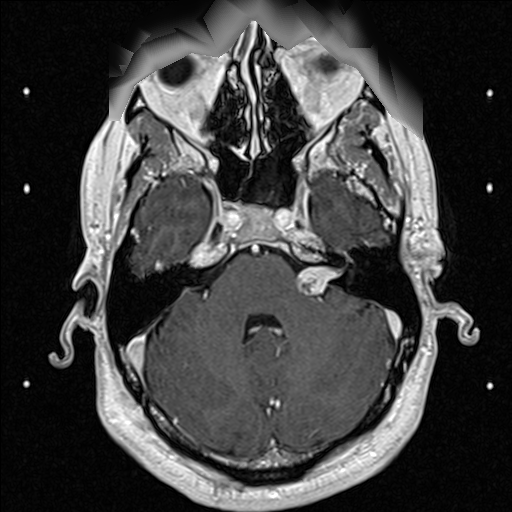
52-year-old male patient. Axial 1.5 T MRI through the skull base and posterior fossa, done to plan Gamma Knife treatment; right side of the patient on the left.
Contrast-enhanced T1-weighted 3D gradient-echo, slice 37 of 120 (counted upward, 1.5 mm apart).
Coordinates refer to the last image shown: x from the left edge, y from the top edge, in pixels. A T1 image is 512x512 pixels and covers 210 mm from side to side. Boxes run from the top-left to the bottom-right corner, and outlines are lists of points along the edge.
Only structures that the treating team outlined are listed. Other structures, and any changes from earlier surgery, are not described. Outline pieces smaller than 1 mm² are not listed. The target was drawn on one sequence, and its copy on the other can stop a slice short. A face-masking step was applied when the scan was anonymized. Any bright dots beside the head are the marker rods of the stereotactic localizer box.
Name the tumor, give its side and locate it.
On the patient's left side there is an acoustic neuroma (vestibular schwannoma): box (x1=297 y1=267 x2=341 y2=295). Longest in-plane diameter 19 mm, perpendicular width 12 mm. Enhancement is heterogeneous, with some poorly enhancing parts.
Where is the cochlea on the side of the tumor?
Left cochlea: box (x1=338 y1=261 x2=344 y2=265).
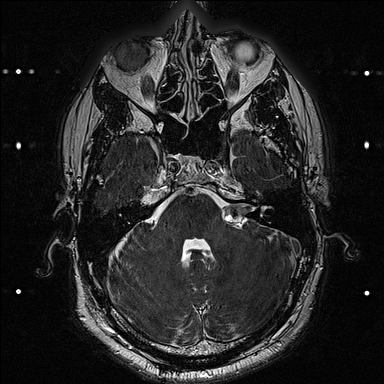
Thin-slice T2-weighted TSE image at about the same level (slice 18 of 40).
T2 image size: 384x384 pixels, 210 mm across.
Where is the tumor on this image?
Tumor: box (x1=222 y1=204 x2=252 y2=225). Longest in-plane diameter 17 mm, perpendicular width 12 mm.
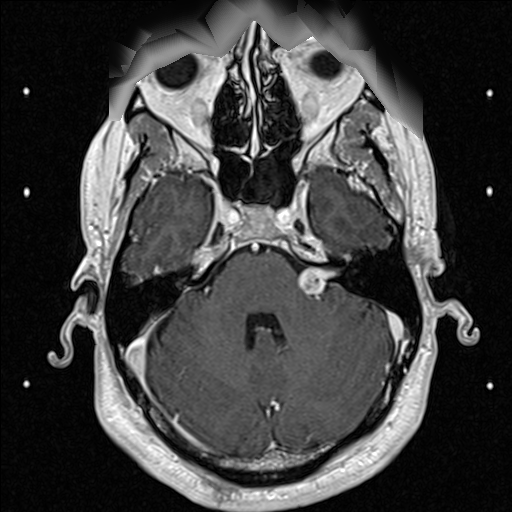
Next slice up, contrast-enhanced T1-weighted 3D gradient-echo (38 of 120).
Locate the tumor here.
Tumor: box (x1=298 y1=268 x2=335 y2=295). Longest in-plane diameter 16 mm, perpendicular width 12 mm. It is bright after contrast.
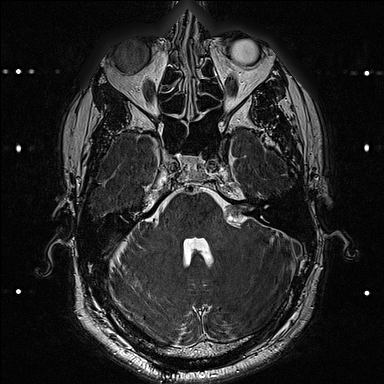
Thin-slice T2-weighted TSE image at about the same level (slice 19 of 40).
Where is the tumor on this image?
Tumor: box (x1=223 y1=205 x2=246 y2=225). Longest in-plane diameter 13 mm, perpendicular width 11 mm.
Left acoustic neuroma (vestibular schwannoma), 19 x 12 mm at its widest on T1, 14 mm craniocaudally; volume 1.0 cm³.
The shortest distance from the tumor to the cochlea, over all slices, is 3.3 mm.